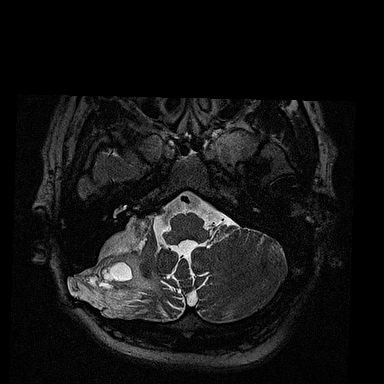
Axial MRI of the internal auditory canals at 3 T in a man, from routine clinical care. The patient's right is on the left of the image.
Slice 15 of 56, heavily T2-weighted (0.5 mm spacing, numbered from below).
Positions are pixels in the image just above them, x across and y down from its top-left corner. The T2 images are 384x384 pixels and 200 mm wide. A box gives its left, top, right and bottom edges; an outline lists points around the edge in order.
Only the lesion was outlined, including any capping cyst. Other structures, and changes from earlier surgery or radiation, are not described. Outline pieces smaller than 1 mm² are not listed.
Right acoustic neuroma (vestibular schwannoma): box {"left": 158, "top": 208, "right": 163, "bottom": 215}. It measures 4.1 x 2.7 mm on this slice (longest diameter and the width at right angles to it). This is the lowest slice with a tumor outline.
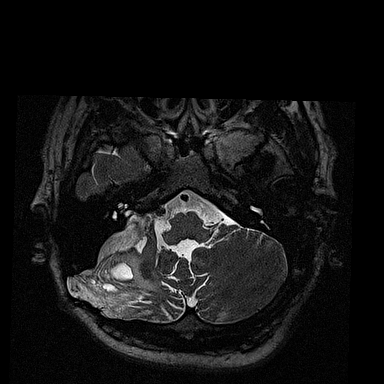
Slice 17 of 56, 1 mm higher.
Tumor: box {"left": 156, "top": 207, "right": 165, "bottom": 217}. It measures 5.5 x 4.7 mm on this slice (longest diameter and the width at right angles to it).
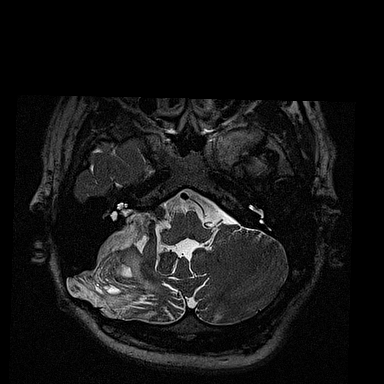
Slice 19 of 56, 1 mm higher.
Tumor: box {"left": 154, "top": 205, "right": 167, "bottom": 220}. It measures 8.3 x 7.4 mm on this slice (longest diameter and the width at right angles to it). It is darker than the cerebrospinal fluid.
These levels pass through the lower part of the tumor, which is 12 mm tall in all.